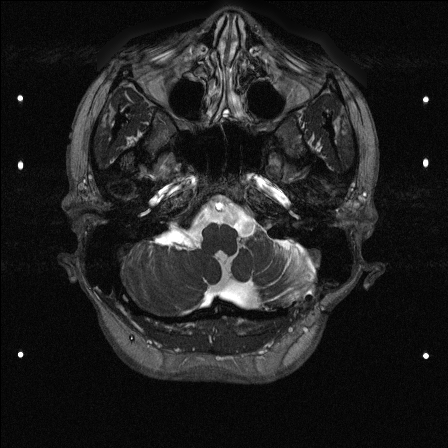
Stereotactic planning MRI (1.5 T), axial, 25-year-old female patient. Standard radiological display.
Thin-slice T2-weighted CISS image, slice 12/80 from the bottom; slice spacing 1.5 mm.
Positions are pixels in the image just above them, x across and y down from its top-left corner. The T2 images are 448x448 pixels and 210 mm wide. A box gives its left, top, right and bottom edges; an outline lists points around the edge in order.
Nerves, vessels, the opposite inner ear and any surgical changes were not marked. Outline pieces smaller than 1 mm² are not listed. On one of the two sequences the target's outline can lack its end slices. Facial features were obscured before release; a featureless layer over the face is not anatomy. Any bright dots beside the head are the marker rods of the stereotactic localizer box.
On the patient's left side there is a vestibular schwannoma: box [243, 206, 253, 218]. It measures 6.3 x 3.4 mm on this slice (longest diameter and the width at right angles to it).
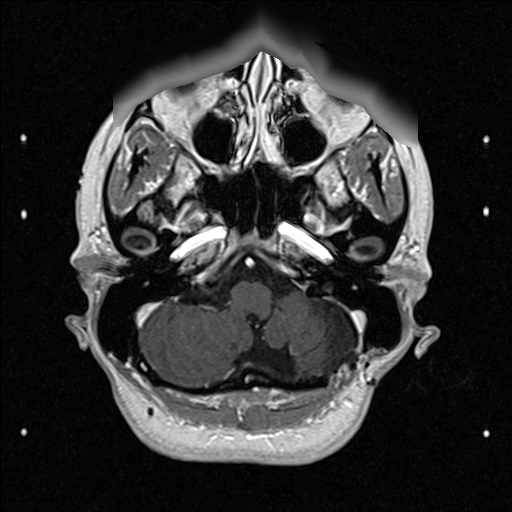
Post-gadolinium T1-weighted image at about the same level (slice 33 of 120).
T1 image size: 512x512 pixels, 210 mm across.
Tumor: box [279, 263, 289, 275]. It measures 5.9 x 3.1 mm on this slice (longest diameter and the width at right angles to it). The lesion enhances. This is the lowest slice with a tumor outline.
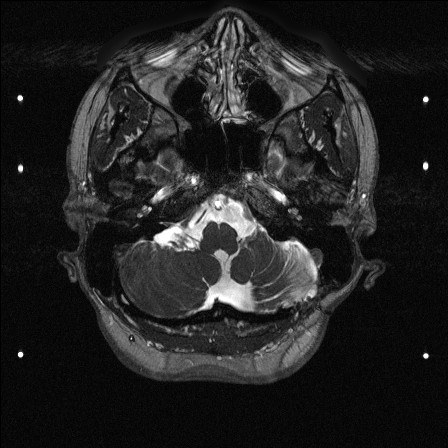
Next slice up, thin-slice T2-weighted CISS (13 of 80).
Tumor: outline (255, 220), (248, 220), (244, 216), (243, 208), (240, 204), (241, 200), (244, 200), (247, 201). It measures 12 x 5.2 mm on this slice (longest diameter and the width at right angles to it). It is darker than the cerebrospinal fluid.
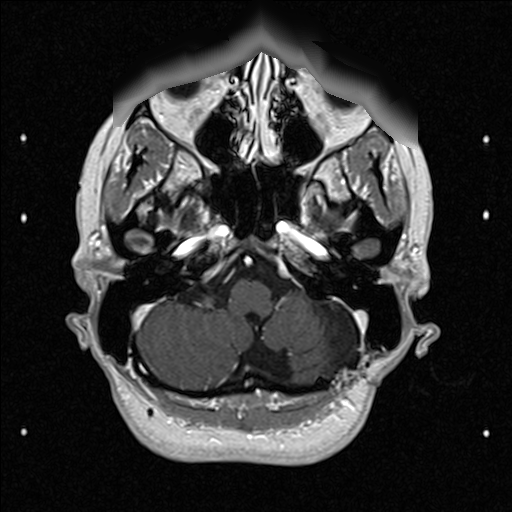
Post-gadolinium T1-weighted image at about the same level (slice 34 of 120).
Tumor: outline (275, 256), (279, 254), (282, 255), (283, 262), (290, 274), (289, 276), (287, 278), (282, 276), (279, 273), (277, 264), (274, 260). It measures 10 x 4.2 mm on this slice (longest diameter and the width at right angles to it).
These levels pass through the lower part of a left vestibular schwannoma that spans 24 mm from bottom to top.